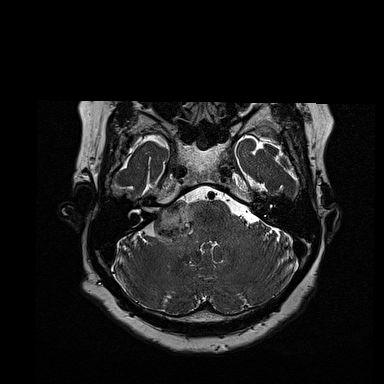
Routine clinical MRI of the inner ear region (axial, 3 T), female patient; right side of the patient on the left.
Slice 27 of 60, high-resolution T2-weighted (SPACE) (0.5 mm spacing, numbered from below).
Findings:
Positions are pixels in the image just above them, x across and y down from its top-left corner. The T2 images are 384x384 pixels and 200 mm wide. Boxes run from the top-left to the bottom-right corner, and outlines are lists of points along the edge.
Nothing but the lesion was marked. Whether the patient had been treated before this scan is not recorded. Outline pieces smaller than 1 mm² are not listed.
Right vestibular schwannoma: outline (182, 200), (177, 201), (166, 208), (162, 208), (161, 211), (156, 213), (154, 229), (155, 232), (165, 241), (172, 242), (182, 239), (192, 230), (194, 224), (193, 212). On this slice it is 23 mm along its longest axis and 21 mm across. Compared with the bright fluid it appears gray.
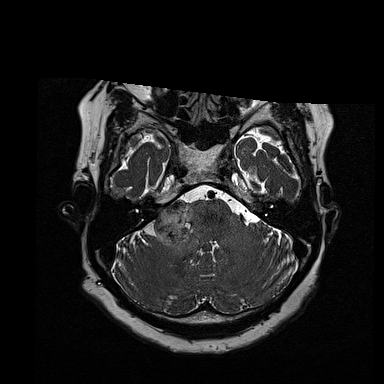
Slice 29 of 60.
The tumor on this image: outline (183, 200), (174, 201), (158, 211), (154, 227), (159, 240), (166, 245), (177, 246), (185, 242), (191, 237), (196, 228), (196, 212), (192, 206). On this slice it is 25 mm along its longest axis and 22 mm across. Compared with the bright fluid it appears gray.
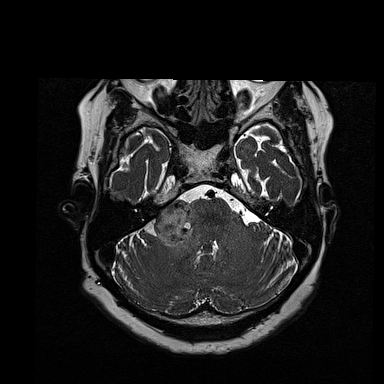
Slice 31 of 60.
The tumor on this image: outline (184, 200), (176, 199), (172, 201), (172, 203), (161, 212), (156, 220), (156, 235), (159, 241), (166, 246), (175, 246), (186, 241), (194, 229), (194, 211), (190, 204). On this slice it is 26 mm along its longest axis and 20 mm across.
Summary:
These levels pass through the middle part of a right vestibular schwannoma that spans 22 mm from bottom to top.